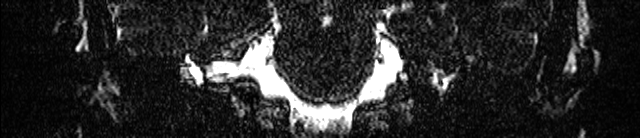
Coronal MRI of the internal auditory canals at 1.5 T in a male patient, from routine clinical care. The patient's right is on the left of the image. The slices were reformatted from a 3D acquisition.
Slice 38 of 72, high-resolution T2-weighted (SPACE) (0.4 mm spacing, numbered from anterior to posterior).
FINDINGS:
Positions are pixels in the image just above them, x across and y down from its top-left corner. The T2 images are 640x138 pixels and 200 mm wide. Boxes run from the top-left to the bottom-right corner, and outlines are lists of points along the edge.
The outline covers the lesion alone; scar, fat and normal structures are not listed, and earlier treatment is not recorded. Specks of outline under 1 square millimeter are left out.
There is a left-sided vestibular schwannoma (acoustic neuroma), outline (x=404, y=60), (x=403, y=73), (x=408, y=74), (x=409, y=82), (x=412, y=82), (x=415, y=84), (x=422, y=84), (x=422, y=85), (x=432, y=85), (x=431, y=78), (x=433, y=76), (x=433, y=72), (x=432, y=72), (x=433, y=64). On this slice it is 12 mm along its longest axis and 9.1 mm across. Compared with the bright fluid it appears gray.
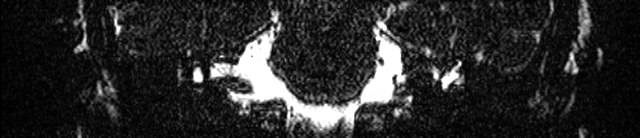
Slice 41 of 72, 1.2 mm further back.
The tumor on this image: outline (x=402, y=59), (x=404, y=63), (x=403, y=73), (x=407, y=77), (x=407, y=83), (x=415, y=84), (x=417, y=86), (x=432, y=85), (x=432, y=83), (x=434, y=82), (x=434, y=79), (x=432, y=77), (x=432, y=70), (x=431, y=70), (x=433, y=64), (x=422, y=62), (x=422, y=61), (x=413, y=61), (x=410, y=59). On this slice it is 12 mm along its longest axis and 9.8 mm across. Its signal is lower than that of CSF on this sequence.
Summary:
These levels pass through the middle part of a left vestibular schwannoma (acoustic neuroma) that spans 10 mm from front to back.